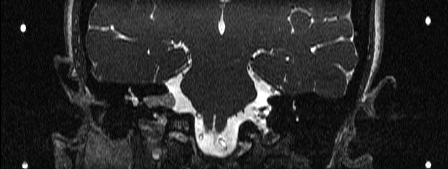
Coronal reformats of a 1.5 T MRI of the head in a 48-year-old female patient, acquired in the axial plane for Gamma Knife radiosurgery planning. The head is up and the patient's right is on the left of the image.
CISS, coronal plane.
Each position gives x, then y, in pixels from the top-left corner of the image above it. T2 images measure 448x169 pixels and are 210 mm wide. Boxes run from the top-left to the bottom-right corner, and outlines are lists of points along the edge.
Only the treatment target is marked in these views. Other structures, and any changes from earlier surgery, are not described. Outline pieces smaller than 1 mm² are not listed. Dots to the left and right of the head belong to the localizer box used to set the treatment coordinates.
There is a right-sided vestibular schwannoma, box (x1=146 y1=92 x2=176 y2=108). It measures 14 mm from side to side and 7.5 mm from top to bottom in this plane. It is darker than the cerebrospinal fluid.
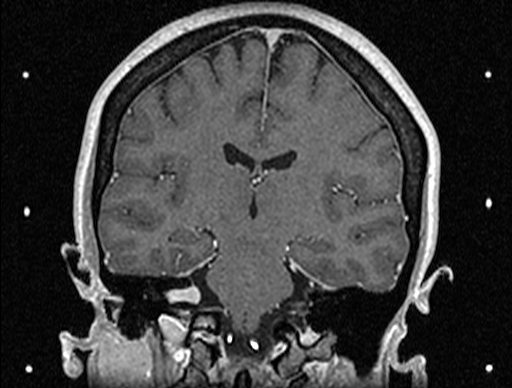
The same plane, T1-weighted with contrast.
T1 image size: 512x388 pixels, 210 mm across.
The tumor on this image: box (x1=167 y1=285 x2=201 y2=304). It measures 14 mm from side to side and 7.8 mm from top to bottom in this plane. The lesion enhances fairly homogeneously.
Overall extent on T1: 14 mm transverse, 10 mm anteroposterior, 9 mm craniocaudal. Volume 0.45 cm³.